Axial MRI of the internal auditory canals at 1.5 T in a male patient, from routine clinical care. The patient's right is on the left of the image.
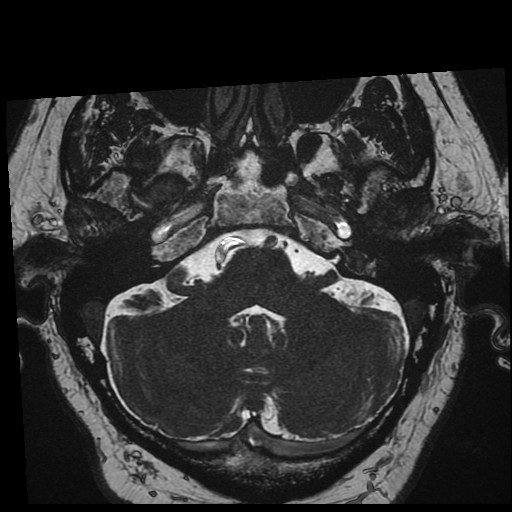
High-resolution T2-weighted (FIESTA), slice 16 of 64 (counted upward, 0.5 mm apart).
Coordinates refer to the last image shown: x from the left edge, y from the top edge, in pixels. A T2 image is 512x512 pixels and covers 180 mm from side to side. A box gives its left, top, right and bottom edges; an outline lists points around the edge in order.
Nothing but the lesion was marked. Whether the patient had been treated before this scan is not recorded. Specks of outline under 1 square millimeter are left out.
On the patient's right side there is a vestibular schwannoma: outline [183, 268], [175, 268], [171, 272], [171, 274], [167, 277], [167, 286], [170, 290], [175, 290], [180, 287], [180, 283], [183, 281], [183, 279], [185, 277], [185, 270]. Longest in-plane diameter 8.9 mm, perpendicular width 5.7 mm. Compared with the bright fluid it appears gray.
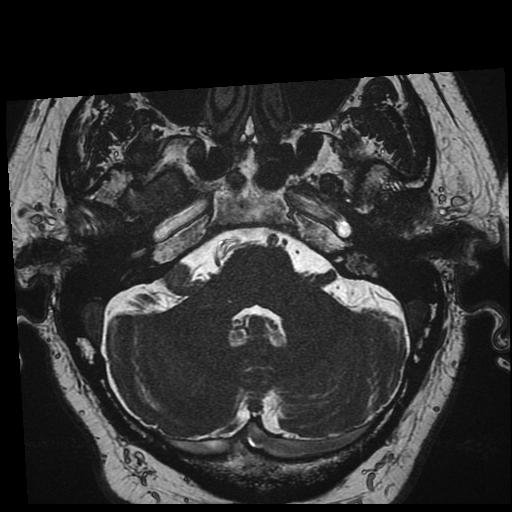
1 mm higher: slice 18/64.
The tumor on this image: outline [185, 265], [183, 265], [183, 264], [174, 264], [167, 270], [167, 273], [164, 278], [164, 282], [166, 283], [166, 286], [169, 289], [176, 289], [176, 288], [181, 287], [188, 279], [189, 270]. Longest in-plane diameter 10 mm, perpendicular width 7.8 mm.
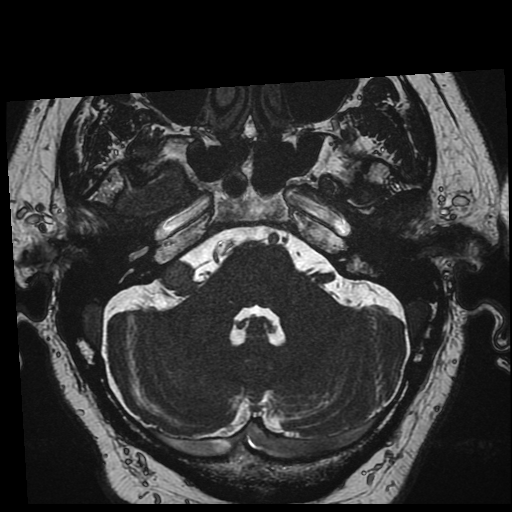
1 mm higher: slice 20/64.
The tumor on this image: outline [184, 261], [175, 261], [164, 272], [164, 275], [162, 276], [162, 282], [164, 283], [164, 285], [166, 287], [177, 288], [177, 287], [181, 286], [184, 282], [186, 282], [190, 278], [191, 267], [189, 265], [187, 265]. Longest in-plane diameter 11 mm, perpendicular width 8.7 mm. It is darker than the cerebrospinal fluid.
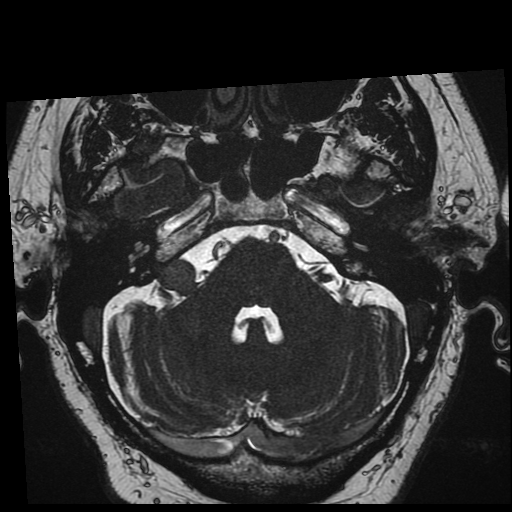
1 mm higher: slice 22/64.
The tumor on this image: outline [155, 269], [155, 272], [160, 275], [161, 285], [164, 288], [168, 289], [186, 288], [194, 282], [196, 277], [196, 270], [194, 266], [183, 260], [173, 260], [166, 267], [157, 267]. Longest in-plane diameter 15 mm, perpendicular width 11 mm.
These levels pass through the lower part of a right vestibular schwannoma that spans 16 mm from bottom to top.